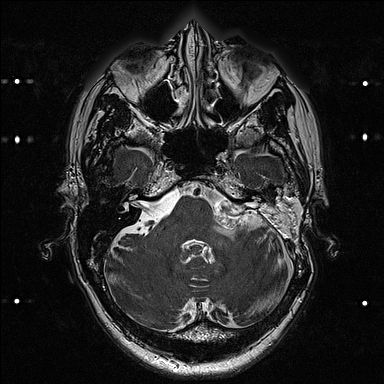
Axial MRI of the head at 1.5 T in a 65-year-old female patient, acquired for Gamma Knife radiosurgery planning. The patient's right is on the left of the image.
High-resolution T2-weighted, slice 15 of 40 (counted upward, 1.5 mm apart).
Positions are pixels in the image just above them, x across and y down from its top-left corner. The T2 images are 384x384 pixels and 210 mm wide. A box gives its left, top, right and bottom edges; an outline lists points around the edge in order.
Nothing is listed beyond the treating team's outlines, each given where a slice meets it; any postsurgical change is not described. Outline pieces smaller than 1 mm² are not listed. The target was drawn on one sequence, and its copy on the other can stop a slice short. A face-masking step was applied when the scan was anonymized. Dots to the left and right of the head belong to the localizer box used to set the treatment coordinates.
On the patient's left side there is an acoustic neuroma (vestibular schwannoma): box {"left": 212, "top": 199, "right": 245, "bottom": 229}. Longest in-plane diameter 19 mm, perpendicular width 17 mm.
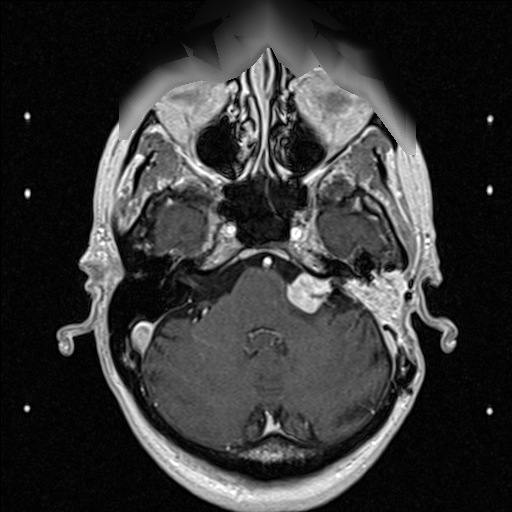
The matching post-gadolinium T1-weighted slice (37 of 120).
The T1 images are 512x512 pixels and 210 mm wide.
The tumor on this image: box {"left": 287, "top": 272, "right": 331, "bottom": 313}. Longest in-plane diameter 19 mm, perpendicular width 17 mm. The lesion enhances.
This level passes through the middle part of the tumor, which is 24 mm tall in all.